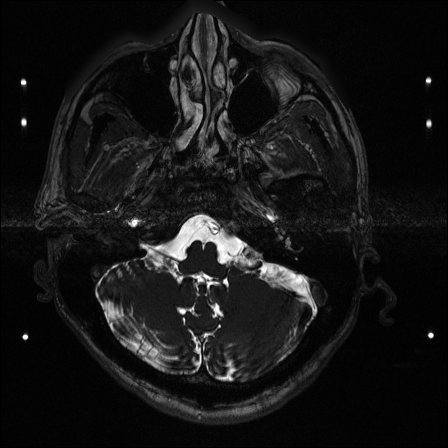
Axial MRI of the head at 3 T in a 56-year-old male patient, acquired for Gamma Knife radiosurgery planning. The patient's right is on the left of the image.
Slice 21 of 70, high-resolution T2-weighted (CISS) (1.5 mm spacing, numbered from below).
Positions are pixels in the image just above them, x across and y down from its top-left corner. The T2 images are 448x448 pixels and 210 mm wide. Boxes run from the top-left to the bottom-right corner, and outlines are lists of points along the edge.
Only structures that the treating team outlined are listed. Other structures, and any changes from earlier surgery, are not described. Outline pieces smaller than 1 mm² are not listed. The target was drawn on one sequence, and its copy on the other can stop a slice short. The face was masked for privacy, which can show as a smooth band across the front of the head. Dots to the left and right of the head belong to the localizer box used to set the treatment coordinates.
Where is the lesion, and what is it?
There is a left-sided vestibular schwannoma, box {"x1": 237, "y1": 247, "x2": 259, "y2": 269}. It measures 12 x 9.7 mm on this slice (longest diameter and the width at right angles to it).
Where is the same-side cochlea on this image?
Cochlea on the left, box {"x1": 274, "y1": 226, "x2": 286, "y2": 235}.
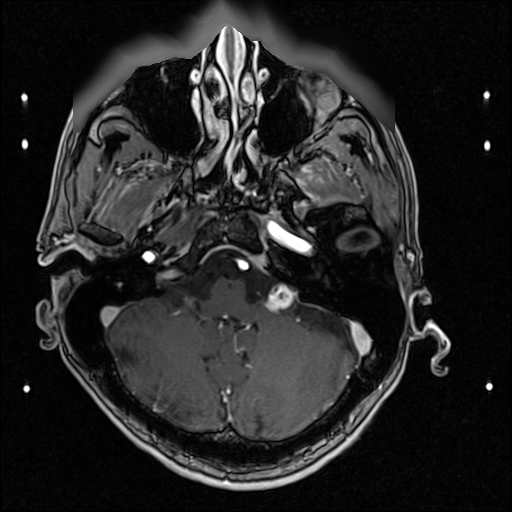
Contrast-enhanced T1-weighted 3D gradient-echo image at about the same level (slice 28 of 120).
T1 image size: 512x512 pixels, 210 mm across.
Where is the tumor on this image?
Tumor: box {"x1": 267, "y1": 284, "x2": 294, "y2": 312}. It measures 12 x 10 mm on this slice (longest diameter and the width at right angles to it). It is bright after contrast.
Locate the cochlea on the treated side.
Cochlea on the left, box {"x1": 311, "y1": 262, "x2": 324, "y2": 272}.
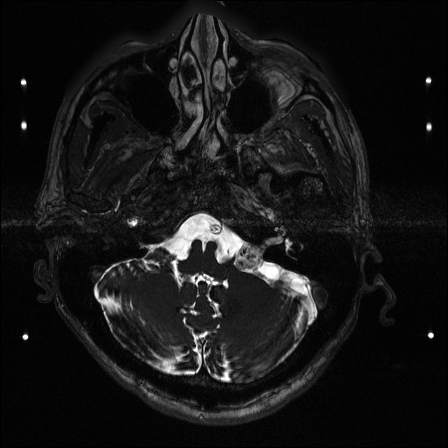
Slice 22 of 70, high-resolution T2-weighted (CISS).
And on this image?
Tumor: box {"x1": 235, "y1": 244, "x2": 266, "y2": 271}. It measures 17 x 11 mm on this slice (longest diameter and the width at right angles to it). Compared with the bright fluid it appears gray.
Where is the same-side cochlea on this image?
Cochlea on the left, box {"x1": 275, "y1": 226, "x2": 287, "y2": 236}.
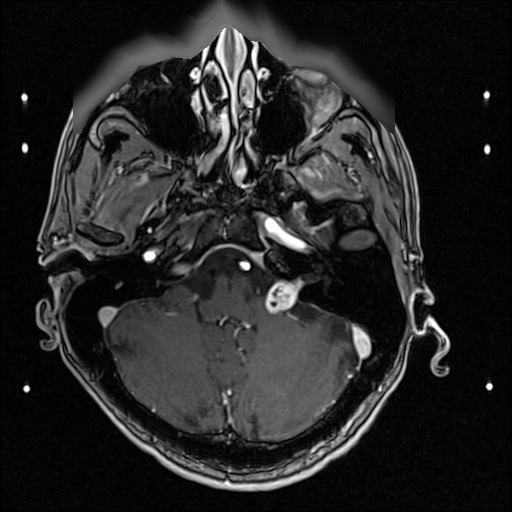
Contrast-enhanced T1-weighted 3D gradient-echo image at about the same level (slice 29 of 120).
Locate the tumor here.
Tumor: box {"x1": 265, "y1": 280, "x2": 303, "y2": 313}. It measures 19 x 12 mm on this slice (longest diameter and the width at right angles to it). It enhances unevenly, with darker areas inside.
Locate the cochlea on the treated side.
Cochlea on the left, box {"x1": 311, "y1": 262, "x2": 324, "y2": 273}.
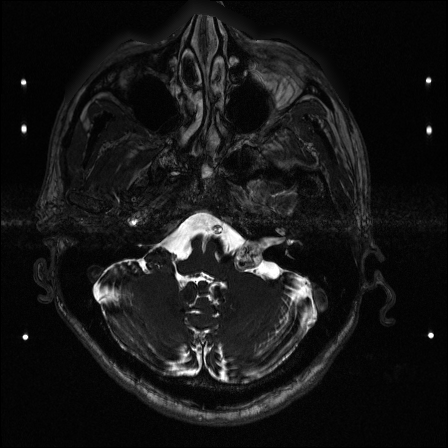
Slice 23 of 70, high-resolution T2-weighted (CISS).
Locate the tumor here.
Tumor: box {"x1": 234, "y1": 239, "x2": 269, "y2": 272}. It measures 20 x 12 mm on this slice (longest diameter and the width at right angles to it). Compared with the bright fluid it appears gray.
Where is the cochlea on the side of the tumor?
Cochlea on the left, box {"x1": 275, "y1": 228, "x2": 286, "y2": 236}.
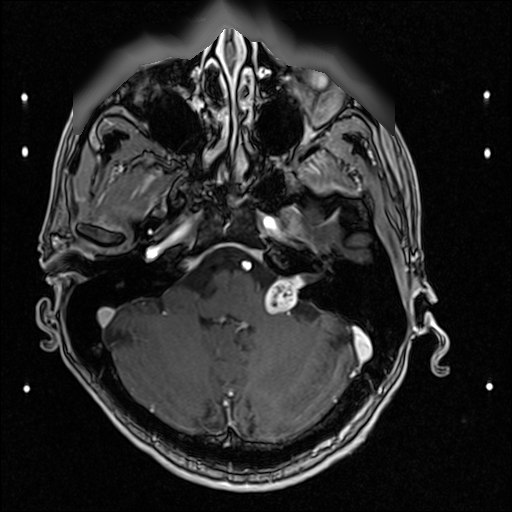
Contrast-enhanced T1-weighted 3D gradient-echo image at about the same level (slice 30 of 120).
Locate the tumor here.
Tumor: box {"x1": 265, "y1": 275, "x2": 305, "y2": 314}. It measures 20 x 13 mm on this slice (longest diameter and the width at right angles to it). The enhancement is patchy, and part of the lesion stays darker.
These levels pass through the middle part of a left vestibular schwannoma that spans 14 mm from bottom to top.
At their closest over all slices, the outlines of the tumor and the cochlea are 5.7 mm apart.